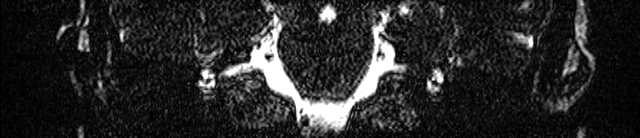
Coronal MRI of the internal auditory canals at 1.5 T in a male patient, from routine clinical care. The patient's right is on the left of the image. These are multiplanar reformats.
T2-weighted 3D SPACE, slice 32 of 72 (counted from the front, 0.4 mm apart).
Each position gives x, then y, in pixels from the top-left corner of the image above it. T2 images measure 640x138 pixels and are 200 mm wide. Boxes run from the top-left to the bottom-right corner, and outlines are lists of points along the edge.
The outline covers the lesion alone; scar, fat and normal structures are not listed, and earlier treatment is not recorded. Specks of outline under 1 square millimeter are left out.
Acoustic neuroma (vestibular schwannoma) on the left, box {"x1": 408, "y1": 65, "x2": 429, "y2": 82}. It measures 7.5 x 4.1 mm on this slice (longest diameter and the width at right angles to it).
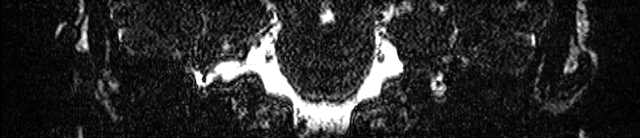
1.2 mm further back: slice 35/72.
The tumor on this image: box {"x1": 403, "y1": 63, "x2": 432, "y2": 85}. It measures 10 x 7.1 mm on this slice (longest diameter and the width at right angles to it). It is darker than the cerebrospinal fluid.
These levels pass through the front part of the tumor, which measures 10 mm from front to back in all.